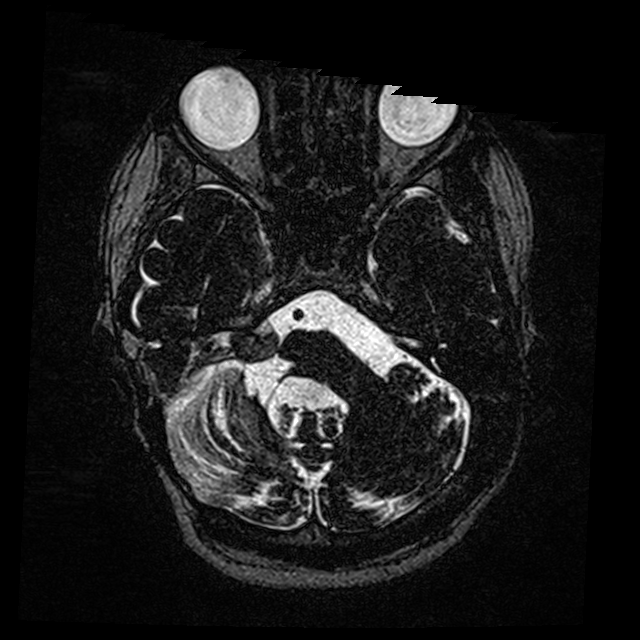
Axial 1.5 T MRI through the temporal bones and posterior fossa of a man; standard radiological display. The slices are somewhat oblique; heights and depths follow the stack.
Slice 39 of 72, T2-weighted 3D SPACE (0.6 mm spacing, numbered from below).
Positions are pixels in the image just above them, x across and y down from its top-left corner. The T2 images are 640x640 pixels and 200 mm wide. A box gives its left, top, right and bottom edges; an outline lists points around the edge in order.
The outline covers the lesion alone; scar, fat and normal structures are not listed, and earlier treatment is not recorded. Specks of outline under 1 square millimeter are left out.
Right acoustic neuroma (vestibular schwannoma): box [229, 322, 280, 363]. Longest in-plane diameter 16 mm, perpendicular width 14 mm. It is darker than the cerebrospinal fluid.
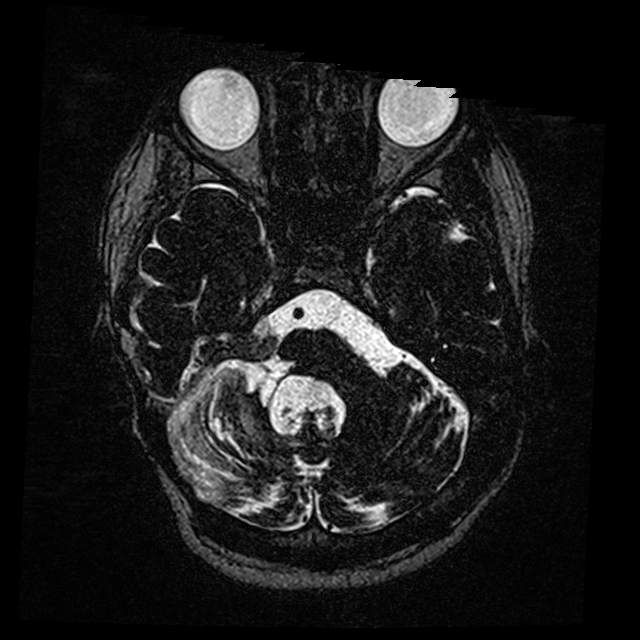
1.2 mm higher: slice 41/72.
Tumor: box [229, 317, 277, 363]. Longest in-plane diameter 16 mm, perpendicular width 14 mm. It is darker than the cerebrospinal fluid.
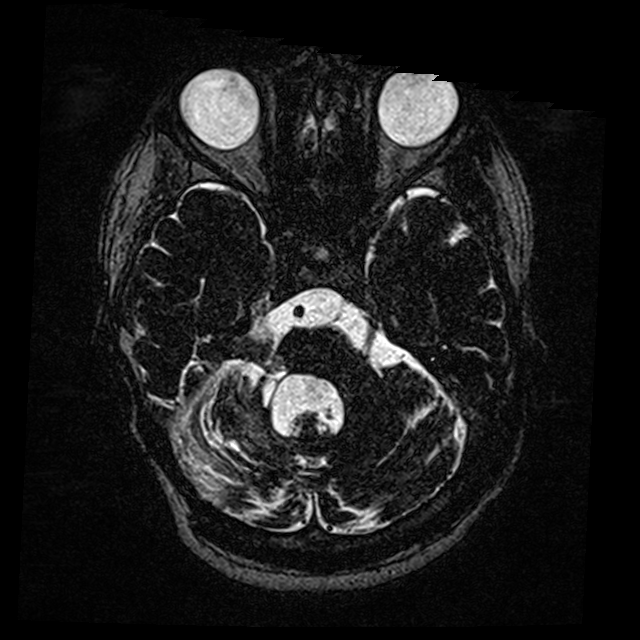
1.2 mm higher: slice 43/72.
Tumor: box [227, 314, 274, 364]. Longest in-plane diameter 16 mm, perpendicular width 13 mm. It is darker than the cerebrospinal fluid.
These levels pass through the upper part of the tumor, which is 13 mm tall in all.